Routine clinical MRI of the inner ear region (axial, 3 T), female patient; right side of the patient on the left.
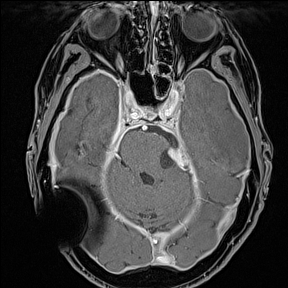
Contrast-enhanced T1-weighted image, slice 31/44 from the bottom; slice spacing 1 mm.
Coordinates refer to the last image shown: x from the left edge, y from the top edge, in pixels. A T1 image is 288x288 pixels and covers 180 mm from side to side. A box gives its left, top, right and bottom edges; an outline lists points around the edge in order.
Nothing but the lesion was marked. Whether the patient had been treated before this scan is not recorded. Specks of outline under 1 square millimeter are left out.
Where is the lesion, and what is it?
Vestibular schwannoma on the left, outline (160,158), (160,165), (163,168), (171,168), (175,164), (177,164), (178,166), (187,166), (188,165), (188,156), (181,148), (169,148), (168,150), (163,152), (163,154). On this slice it is 18 mm along its longest axis and 14 mm across. A large part of the lesion stays dark after contrast.
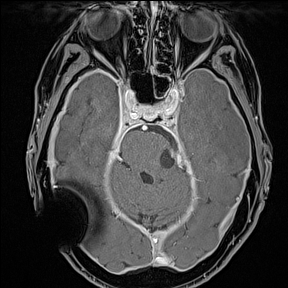
Slice 32 of 44, 1 mm higher.
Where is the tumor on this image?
The tumor on this image: outline (163,151), (162,156), (160,158), (161,166), (170,168), (175,163), (177,166), (183,168), (183,166), (184,166), (184,157), (180,152), (178,152), (177,159), (174,161), (172,157), (173,157), (175,149), (166,149). On this slice it is 16 mm along its longest axis and 14 mm across. Much of its interior does not enhance and looks cystic.
These levels pass through the upper part of a left vestibular schwannoma that spans 24 mm from bottom to top.